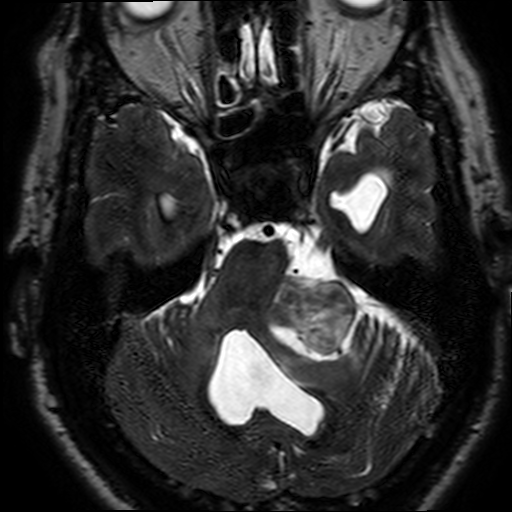
Routine clinical MRI of the inner ear region (axial, 3 T), male patient; right side of the patient on the left. The slices are somewhat oblique; heights and depths follow the stack.
T2-weighted image, slice 37/60 from the bottom; slice spacing 0.8 mm.
FINDINGS:
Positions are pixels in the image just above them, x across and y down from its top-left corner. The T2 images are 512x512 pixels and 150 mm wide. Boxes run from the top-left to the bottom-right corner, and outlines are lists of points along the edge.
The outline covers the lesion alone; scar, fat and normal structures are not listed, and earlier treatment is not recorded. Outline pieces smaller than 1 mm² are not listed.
Left acoustic neuroma (vestibular schwannoma): outline [286,274], [268,309], [270,332], [297,357], [313,362], [336,360], [354,321], [351,295], [340,281], [312,281]. On this slice it is 29 mm along its longest axis and 26 mm across.
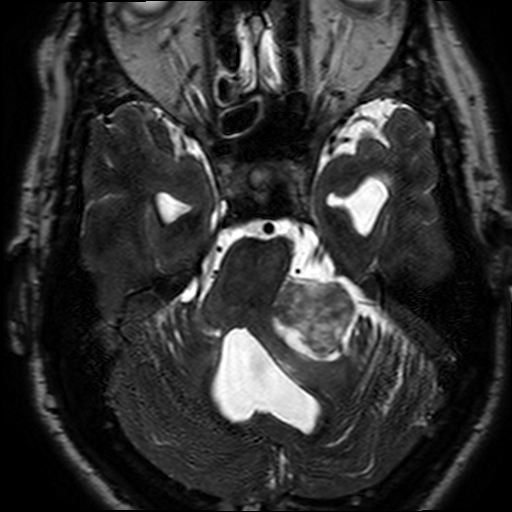
Slice 39 of 60.
Tumor: outline [286,277], [272,305], [274,330], [299,357], [310,362], [334,362], [339,358], [340,341], [354,320], [350,297], [342,286], [320,282], [304,275]. On this slice it is 28 mm along its longest axis and 24 mm across.
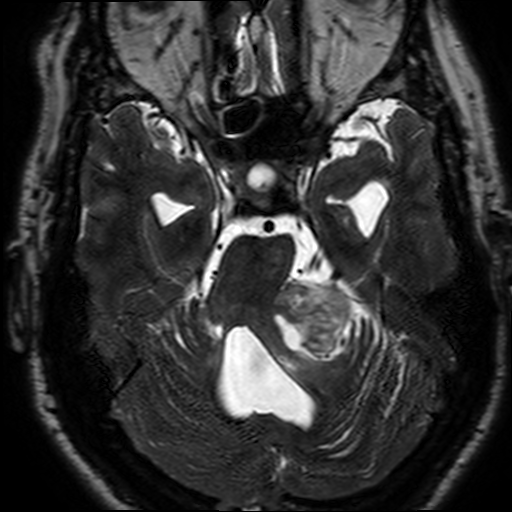
Slice 41 of 60.
Tumor: outline [286,282], [275,296], [271,320], [288,350], [309,365], [335,360], [347,348], [354,310], [351,298], [335,287]. On this slice it is 27 mm along its longest axis and 24 mm across.
Impression:
These levels pass through the upper part of the tumor, which is 33 mm tall in all.